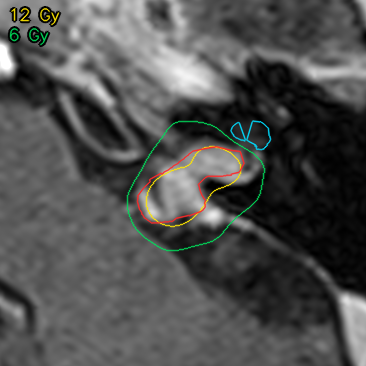
Radiosurgery plan review: outlines and dose lines on magnified axial MRI, field 50 mm wide, radiological orientation. 54-year-old man.
Contrast-enhanced T1-weighted, lower part of the target.
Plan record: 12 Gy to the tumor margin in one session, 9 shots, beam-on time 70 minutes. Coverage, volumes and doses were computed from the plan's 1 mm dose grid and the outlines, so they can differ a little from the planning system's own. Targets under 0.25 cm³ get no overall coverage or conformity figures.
A left vestibular schwannoma is outlined in red. The prescription dose of 12 Gy is drawn in yellow and the 6 Gy isodose in green. The cyan line outlines the left cochlea. On this slice about 85% of the target is inside the prescription isodose. On this slice the 6 Gy line does not reach the cochlea.
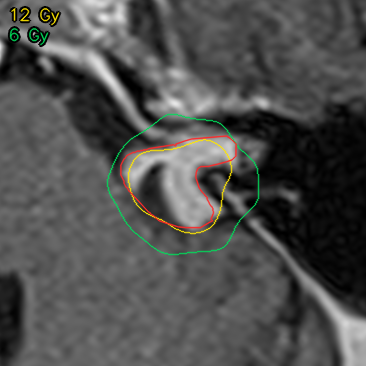
Contrast-enhanced T1-weighted, largest cross-section of the target.
On this slice about 88% of the target is inside the prescription isodose.
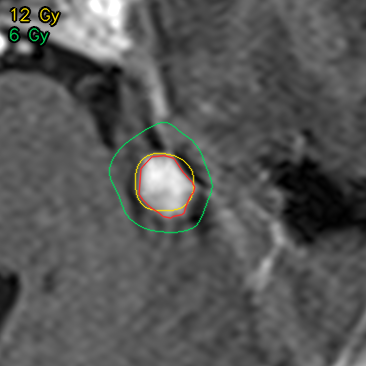
Upper level, contrast-enhanced T1-weighted.
On this slice about 92% of the target is inside the prescription isodose.
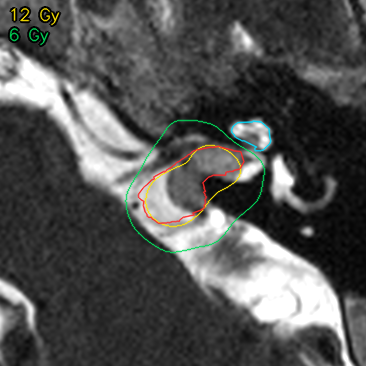
Cochlear level, high-resolution T2-weighted (CISS).
On this slice about 92% of the target is inside the prescription isodose. On this slice the 6 Gy line does not reach the cochlea.
Target 1.0 cm³; prescription isodose volume 1.2 cm³; coverage ~91%; selectivity ~0.81; Paddick conformity index ~0.73; gradient index ~2.8; maximum dose ~26 Gy (prescription at the 47% isodose).
Over all its slices, the cochlea receives a mean dose of about 2.9 Gy and a maximum of about 4.8 Gy.